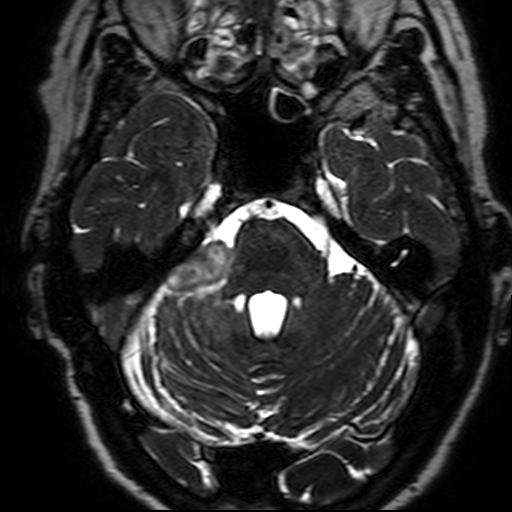
Routine clinical MRI of the inner ear region (axial, 3 T), woman; right side of the patient on the left. The slices are somewhat oblique; heights and depths follow the stack.
Heavily T2-weighted, slice 57 of 76 (counted upward, 0.5 mm apart).
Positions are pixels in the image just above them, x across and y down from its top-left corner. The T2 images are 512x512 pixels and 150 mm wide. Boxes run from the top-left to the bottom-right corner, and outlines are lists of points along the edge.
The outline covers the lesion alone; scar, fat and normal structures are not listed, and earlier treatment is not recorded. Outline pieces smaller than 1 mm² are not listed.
On the patient's right side there is a vestibular schwannoma: outline (236 249), (229 248), (222 239), (208 242), (173 268), (168 276), (168 286), (175 292), (196 291), (226 278), (236 259). Longest in-plane diameter 23 mm, perpendicular width 12 mm. Compared with the bright fluid it appears gray.
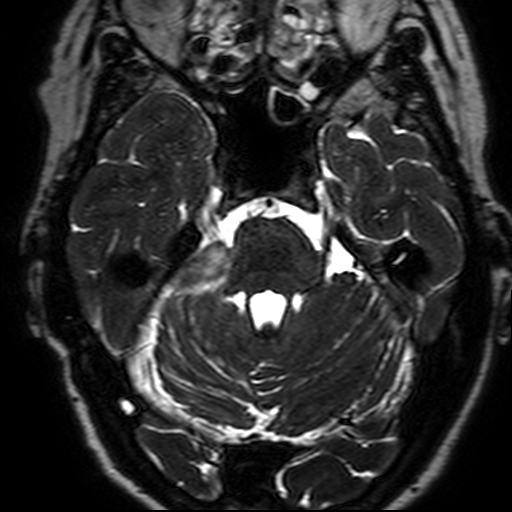
Slice 59 of 76, 1 mm higher.
Tumor: outline (222 241), (214 241), (196 253), (184 264), (177 276), (172 279), (172 286), (180 290), (189 285), (217 279), (226 273), (232 262), (232 254). Longest in-plane diameter 20 mm, perpendicular width 10 mm. Compared with the bright fluid it appears gray.
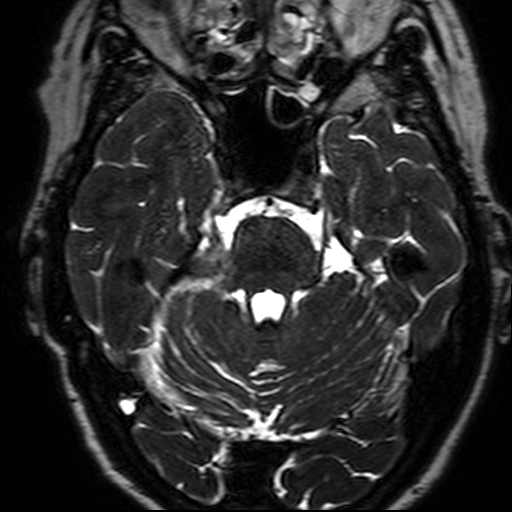
Slice 61 of 76, 1 mm higher.
Tumor: outline (230 253), (222 249), (217 249), (210 252), (204 251), (200 253), (196 260), (193 262), (193 276), (197 279), (209 279), (223 272), (232 270), (233 260). Longest in-plane diameter 13 mm, perpendicular width 9.1 mm.
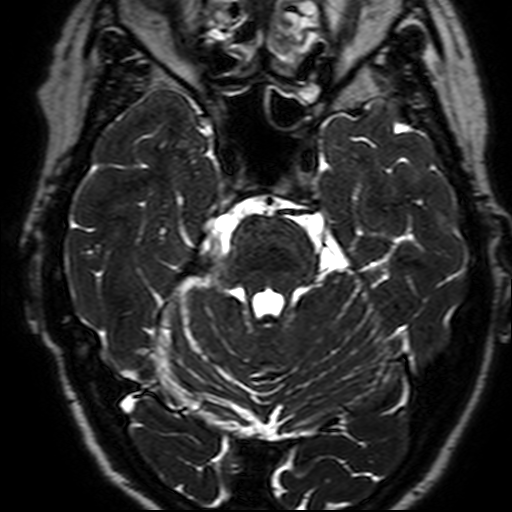
Slice 63 of 76, 1 mm higher.
Tumor: box {"x1": 199, "y1": 253, "x2": 217, "y2": 275}. Longest in-plane diameter 7.1 mm, perpendicular width 4.9 mm. This is the highest slice with a tumor outline.
These levels pass through the upper part of the tumor, which is 18 mm tall in all.